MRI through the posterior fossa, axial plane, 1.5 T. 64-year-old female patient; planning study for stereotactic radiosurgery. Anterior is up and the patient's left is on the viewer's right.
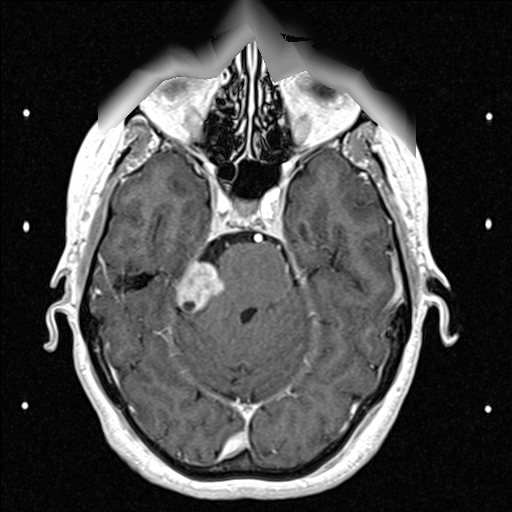
Contrast-enhanced T1-weighted 3D gradient-echo, slice 38 of 120 (counted upward, 1.5 mm apart).
FINDINGS:
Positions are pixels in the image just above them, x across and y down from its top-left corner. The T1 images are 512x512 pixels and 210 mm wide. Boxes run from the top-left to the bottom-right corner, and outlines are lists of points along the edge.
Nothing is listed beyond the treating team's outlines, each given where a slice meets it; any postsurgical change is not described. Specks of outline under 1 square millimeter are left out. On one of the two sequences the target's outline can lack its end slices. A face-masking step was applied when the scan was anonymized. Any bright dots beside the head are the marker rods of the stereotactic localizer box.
Vestibular schwannoma on the right, box {"x1": 178, "y1": 263, "x2": 224, "y2": 313}. It measures 22 x 17 mm on this slice (longest diameter and the width at right angles to it). It enhances and is brighter than brain.
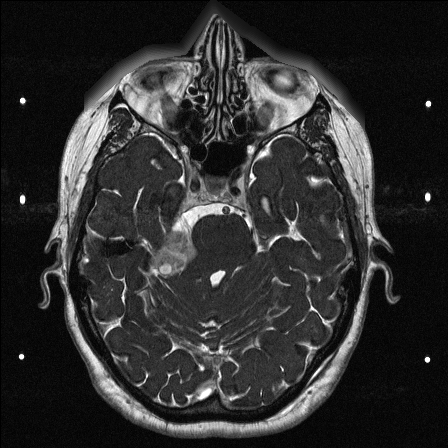
Nearly the same level, heavily T2-weighted 3D CISS, slice 37/80.
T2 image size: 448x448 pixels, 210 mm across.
Tumor: box {"x1": 155, "y1": 231, "x2": 197, "y2": 276}. It measures 22 x 17 mm on this slice (longest diameter and the width at right angles to it).
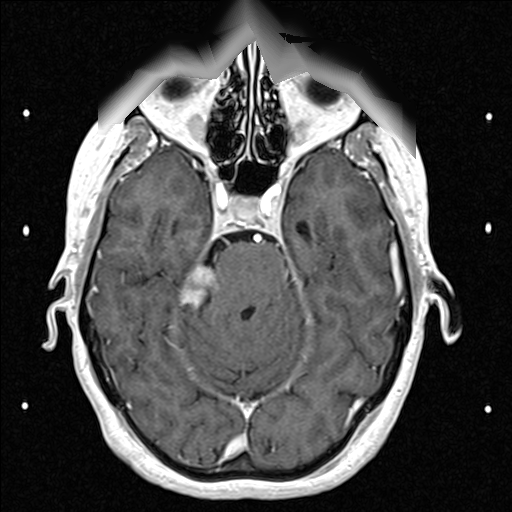
Contrast-enhanced T1-weighted 3D gradient-echo, one slice higher (39/120).
Tumor: box {"x1": 181, "y1": 265, "x2": 215, "y2": 308}. It measures 18 x 11 mm on this slice (longest diameter and the width at right angles to it). The lesion enhances.
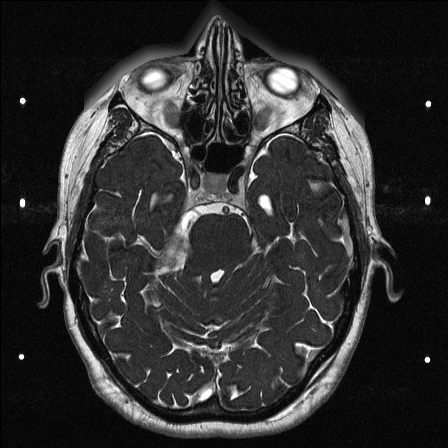
Nearly the same level, heavily T2-weighted 3D CISS, slice 38/80.
Tumor: box {"x1": 158, "y1": 233, "x2": 189, "y2": 272}. It measures 19 x 12 mm on this slice (longest diameter and the width at right angles to it). It is darker than the cerebrospinal fluid.
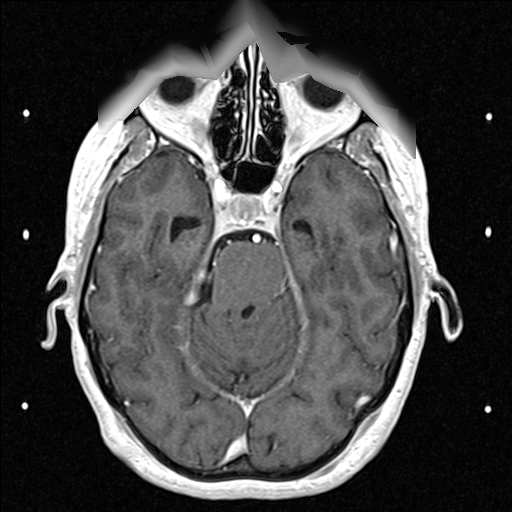
Contrast-enhanced T1-weighted 3D gradient-echo, one slice higher (40/120).
Tumor: 2 parts, box {"x1": 186, "y1": 289, "x2": 197, "y2": 305}; box {"x1": 196, "y1": 271, "x2": 205, "y2": 283}. This is the highest slice with a tumor outline.
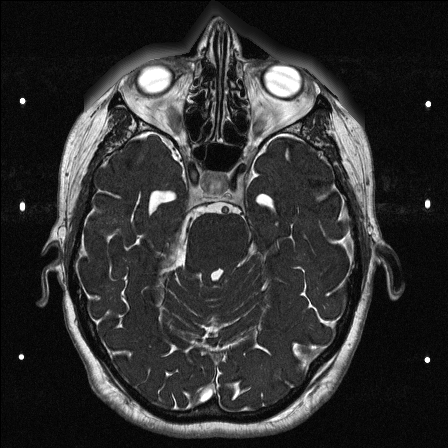
Nearly the same level, heavily T2-weighted 3D CISS, slice 39/80.
Tumor: box {"x1": 162, "y1": 251, "x2": 176, "y2": 269}. It measures 8.4 x 5 mm on this slice (longest diameter and the width at right angles to it).
Summary:
These levels pass through the upper part of a right vestibular schwannoma that spans 22 mm from bottom to top.